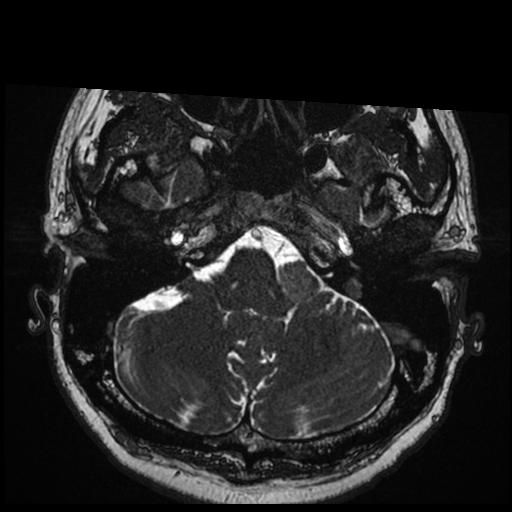
Routine MRI of the internal auditory meatuses and cerebellopontine angles, axial plane, 1.5 T, male patient. The patient's left is on the viewer's right.
High-resolution T2-weighted (FIESTA) image, slice 46/116 from the bottom; slice spacing 0.5 mm.
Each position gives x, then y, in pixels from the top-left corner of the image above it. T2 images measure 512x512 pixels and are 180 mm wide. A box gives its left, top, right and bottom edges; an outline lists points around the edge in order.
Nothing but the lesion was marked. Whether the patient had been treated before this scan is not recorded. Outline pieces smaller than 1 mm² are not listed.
Vestibular schwannoma on the left, outline [285, 263], [279, 268], [279, 279], [286, 297], [293, 302], [304, 302], [310, 299], [320, 287], [318, 279], [301, 260]. Longest in-plane diameter 16 mm, perpendicular width 14 mm. Its signal is lower than that of CSF on this sequence.
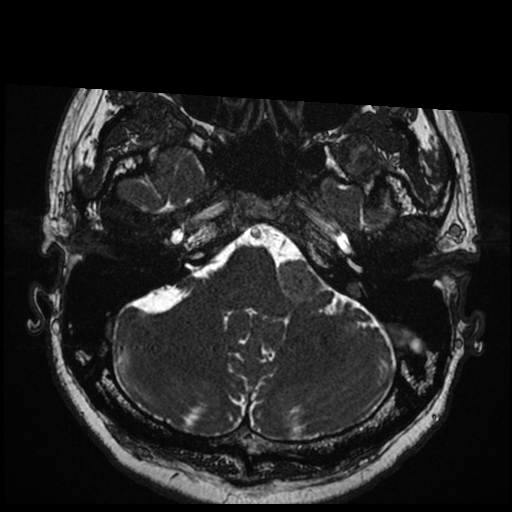
1 mm higher: slice 48/116.
Tumor: outline [279, 266], [280, 284], [282, 291], [285, 293], [289, 302], [293, 304], [304, 303], [312, 299], [322, 289], [322, 283], [305, 261], [287, 260]. Longest in-plane diameter 17 mm, perpendicular width 15 mm. It is darker than the cerebrospinal fluid.
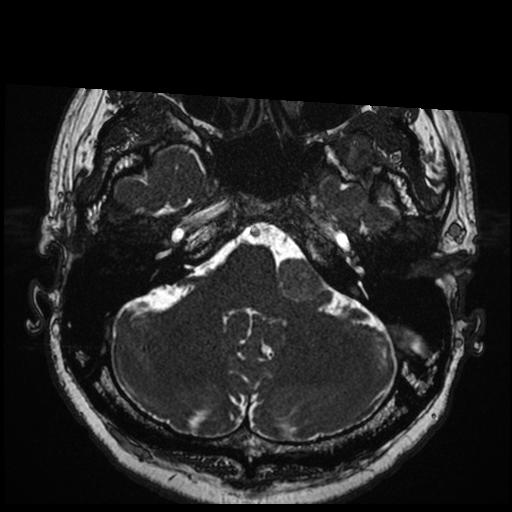
1 mm higher: slice 50/116.
Tumor: outline [283, 259], [280, 262], [278, 270], [280, 290], [284, 297], [294, 303], [303, 303], [317, 297], [322, 291], [323, 286], [315, 270], [306, 261], [299, 258]. Longest in-plane diameter 18 mm, perpendicular width 15 mm.
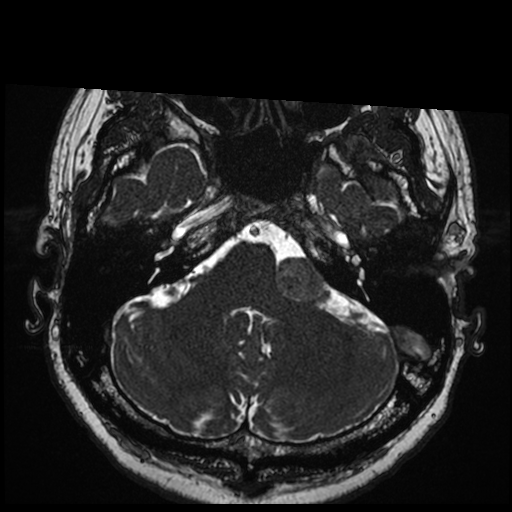
1 mm higher: slice 52/116.
Tumor: outline [282, 259], [277, 267], [275, 277], [277, 291], [282, 297], [293, 303], [304, 303], [315, 298], [322, 291], [324, 279], [309, 260], [300, 257]. Longest in-plane diameter 18 mm, perpendicular width 16 mm. Compared with the bright fluid it appears gray.
These levels pass through the middle part of the tumor, which is 18 mm tall in all.